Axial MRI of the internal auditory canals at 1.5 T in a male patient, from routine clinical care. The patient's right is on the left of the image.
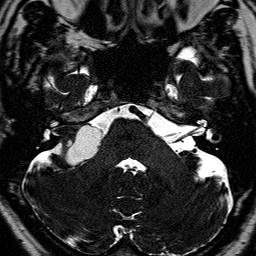
High-resolution T2-weighted (DRIVE), slice 18 of 40 (counted upward, 0.7 mm apart).
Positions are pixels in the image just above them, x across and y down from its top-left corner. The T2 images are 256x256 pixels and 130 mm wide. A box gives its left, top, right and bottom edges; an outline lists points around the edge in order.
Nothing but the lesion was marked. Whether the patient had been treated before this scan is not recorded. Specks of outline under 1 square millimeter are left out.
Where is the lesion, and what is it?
There is a right-sided vestibular schwannoma, outline (100,129), (89,123), (77,126), (61,126), (55,129), (55,134), (62,136), (62,153), (69,165), (83,165), (98,152), (103,138). On this slice it is 25 mm along its longest axis and 23 mm across.
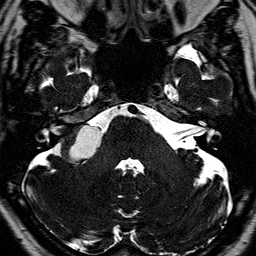
Slice 20 of 40.
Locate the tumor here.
Schwannoma, outline (101,127), (83,123), (58,129), (64,135), (64,141), (62,142), (62,156), (64,159), (76,164), (83,164), (91,159), (98,152), (102,144), (103,133). On this slice it is 25 mm along its longest axis and 22 mm across.
These levels pass through the middle part of a right vestibular schwannoma that spans 24 mm from bottom to top.